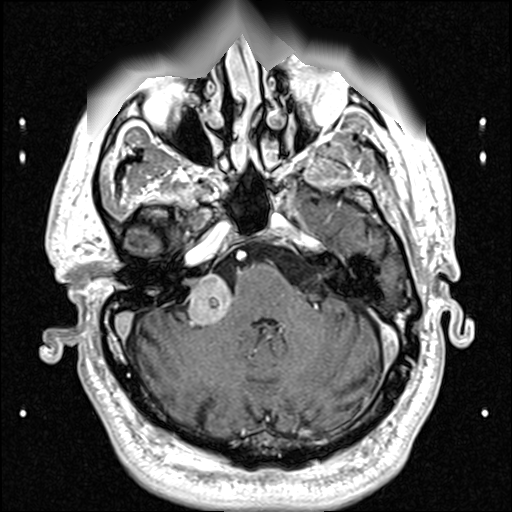
MRI through the posterior fossa, axial plane, 1.5 T. 67-year-old man; planning study for stereotactic radiosurgery. Anterior is up and the patient's left is on the viewer's right.
T1-weighted with contrast image, slice 33/120 from the bottom; slice spacing 1.5 mm.
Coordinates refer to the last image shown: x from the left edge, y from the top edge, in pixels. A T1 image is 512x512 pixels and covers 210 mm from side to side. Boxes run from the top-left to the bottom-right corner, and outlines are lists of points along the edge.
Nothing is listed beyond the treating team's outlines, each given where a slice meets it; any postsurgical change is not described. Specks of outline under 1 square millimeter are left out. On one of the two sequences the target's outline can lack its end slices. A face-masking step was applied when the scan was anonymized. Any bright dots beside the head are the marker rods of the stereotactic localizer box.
Acoustic neuroma (vestibular schwannoma) on the right, box (x1=184 y1=274 x2=231 y2=325). Longest in-plane diameter 22 mm, perpendicular width 21 mm. It is bright after contrast.
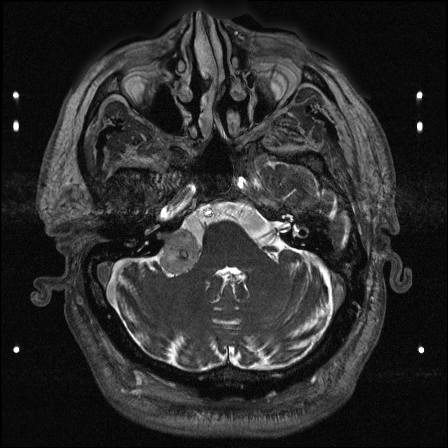
Heavily T2-weighted 3D CISS image at about the same level (slice 12 of 80).
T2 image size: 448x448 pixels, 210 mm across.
The tumor on this image: box (x1=158 y1=228 x2=199 y2=273). Longest in-plane diameter 22 mm, perpendicular width 21 mm. Compared with the bright fluid it appears gray.
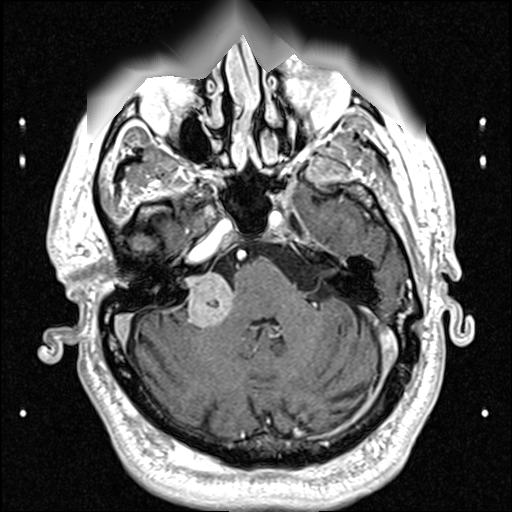
Next slice up, T1-weighted with contrast (34 of 120).
The tumor on this image: box (x1=185 y1=272 x2=232 y2=328). Longest in-plane diameter 23 mm, perpendicular width 20 mm.
Cochlea on the right, 2 parts, box (x1=173 y1=267 x2=182 y2=276); box (x1=183 y1=268 x2=188 y2=274).
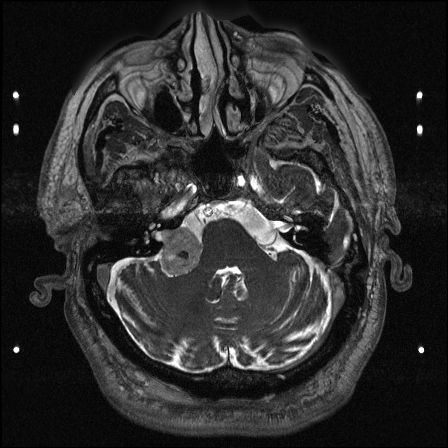
Heavily T2-weighted 3D CISS image at about the same level (slice 13 of 80).
The tumor on this image: box (x1=159 y1=226 x2=200 y2=275). Longest in-plane diameter 23 mm, perpendicular width 20 mm.
Cochlea on the right, 2 parts, box (x1=148 y1=222 x2=156 y2=230); box (x1=157 y1=223 x2=161 y2=228).
These levels pass through the lower part of the tumor, which is 22 mm tall in all.
The shortest distance from the tumor to the cochlea, over all slices, is 1.8 mm.